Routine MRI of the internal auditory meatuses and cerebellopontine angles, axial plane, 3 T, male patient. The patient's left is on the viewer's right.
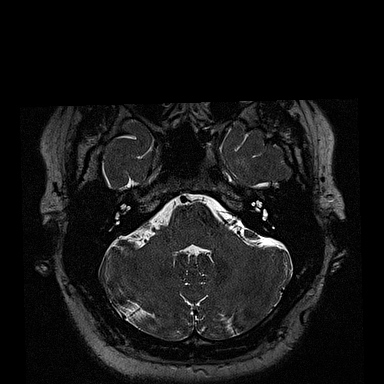
T2-weighted 3D SPACE, slice 24 of 56 (counted upward, 0.5 mm apart).
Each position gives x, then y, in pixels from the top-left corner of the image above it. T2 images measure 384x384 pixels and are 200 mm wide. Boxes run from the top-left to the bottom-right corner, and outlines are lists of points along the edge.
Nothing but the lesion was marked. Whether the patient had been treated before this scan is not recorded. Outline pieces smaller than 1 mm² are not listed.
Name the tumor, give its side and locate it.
Vestibular schwannoma on the right, box (x1=144 y1=223 x2=149 y2=228). On this slice it is 3.6 mm along its longest axis and 1.7 mm across. This slice clips the lower edge of the tumor.
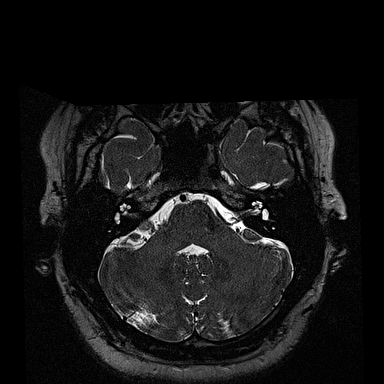
Slice 26 of 56, 1 mm higher.
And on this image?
Tumor: 2 parts, outline (145,220), (139,225), (139,229), (148,231), (149,229), (152,228), (152,224), (150,222), (148,222), (148,220); box (x1=128 y1=212 x2=138 y2=217). Compared with the bright fluid it appears gray.
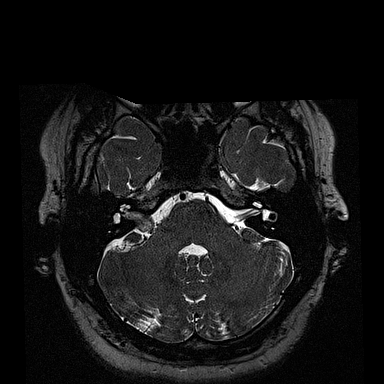
Slice 28 of 56, 1 mm higher.
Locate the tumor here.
Tumor: outline (127,213), (127,218), (130,219), (132,222), (134,222), (135,226), (138,229), (140,229), (141,231), (150,230), (153,227), (153,220), (149,215), (146,215), (144,213), (139,213), (139,212), (128,212). On this slice it is 15 mm along its longest axis and 9.2 mm across.
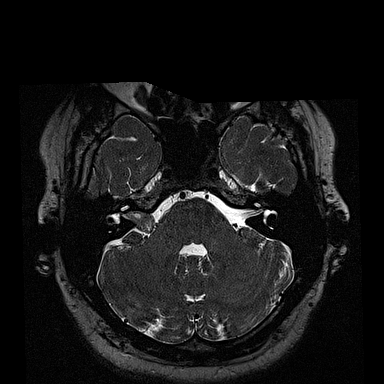
Slice 30 of 56, 1 mm higher.
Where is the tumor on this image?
Tumor: outline (126,214), (127,217), (132,219), (132,221), (135,224), (135,227), (140,231), (146,233), (151,233), (153,231), (155,220), (153,216), (151,216), (149,213), (144,211), (130,211). On this slice it is 16 mm along its longest axis and 10 mm across. Its signal is lower than that of CSF on this sequence.
These levels pass through the lower part of the tumor, which is 12 mm tall in all.